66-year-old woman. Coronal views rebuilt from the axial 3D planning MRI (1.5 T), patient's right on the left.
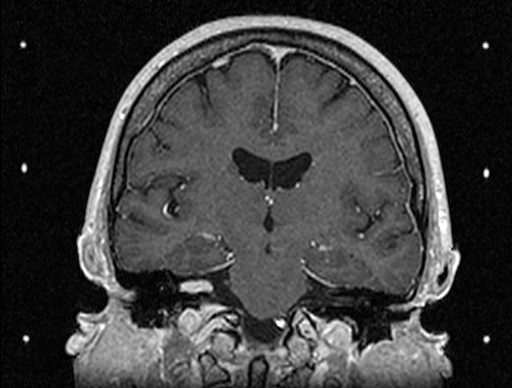
Coronal view, contrast-enhanced T1-weighted.
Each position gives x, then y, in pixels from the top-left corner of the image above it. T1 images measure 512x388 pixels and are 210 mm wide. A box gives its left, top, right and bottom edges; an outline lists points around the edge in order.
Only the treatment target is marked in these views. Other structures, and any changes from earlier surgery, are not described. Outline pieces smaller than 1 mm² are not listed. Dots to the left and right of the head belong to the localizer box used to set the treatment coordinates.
On the patient's right side there is an acoustic neuroma (vestibular schwannoma): box left=180, top=280, right=213, bottom=294. Transverse 14 mm, craniocaudal 5.7 mm in this plane. Enhancement is strong and mostly uniform.
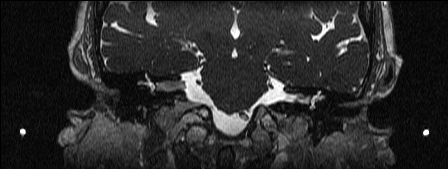
The same plane, CISS.
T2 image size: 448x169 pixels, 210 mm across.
Schwannoma, box left=158, top=80, right=187, bottom=93. Transverse 14 mm, craniocaudal 6.1 mm in this plane. Its signal is lower than that of CSF on this sequence.
From the outlines on all axial T1 slices, the tumor spans 14 mm from side to side, 9 mm from front to back and 6 mm from bottom to top; its volume is 0.27 cm³.